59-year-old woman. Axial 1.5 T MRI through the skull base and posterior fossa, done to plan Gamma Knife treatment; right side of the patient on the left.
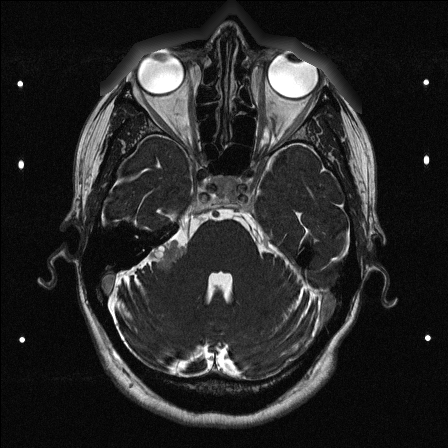
Slice 41 of 80, CISS (1.5 mm spacing, numbered from below).
Findings:
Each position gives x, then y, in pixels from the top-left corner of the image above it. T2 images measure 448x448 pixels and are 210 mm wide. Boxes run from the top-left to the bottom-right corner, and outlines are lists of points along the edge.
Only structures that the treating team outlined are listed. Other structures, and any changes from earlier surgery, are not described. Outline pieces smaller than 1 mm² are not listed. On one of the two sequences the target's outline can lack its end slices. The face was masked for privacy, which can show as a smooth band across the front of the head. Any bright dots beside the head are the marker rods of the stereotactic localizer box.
On the patient's right side there is a vestibular schwannoma (acoustic neuroma): outline (187 252), (186 255), (168 270), (159 269), (156 264), (156 259), (150 256), (153 250), (159 247), (158 246), (160 244), (174 240), (179 243), (181 247), (185 248). It measures 17 x 14 mm on this slice (longest diameter and the width at right angles to it).
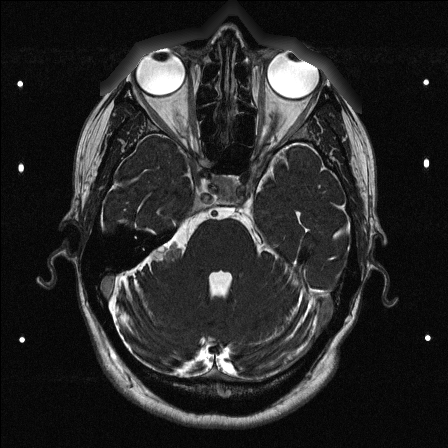
Slice 42 of 80, CISS.
Tumor: outline (183 252), (183 255), (179 260), (168 266), (162 265), (153 253), (156 248), (162 245), (165 246), (175 244), (178 245), (178 248), (181 248). It measures 14 x 10 mm on this slice (longest diameter and the width at right angles to it).
Summary:
These levels pass through the upper part of the tumor, which is 18 mm tall in all.